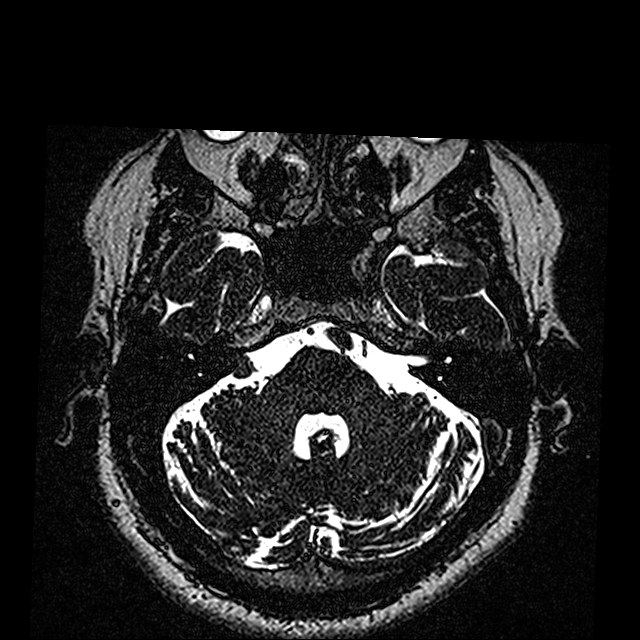
Routine clinical MRI of the inner ear region (axial, 1.5 T), man; right side of the patient on the left.
T2-weighted 3D SPACE image, slice 40/72 from the bottom; slice spacing 0.6 mm.
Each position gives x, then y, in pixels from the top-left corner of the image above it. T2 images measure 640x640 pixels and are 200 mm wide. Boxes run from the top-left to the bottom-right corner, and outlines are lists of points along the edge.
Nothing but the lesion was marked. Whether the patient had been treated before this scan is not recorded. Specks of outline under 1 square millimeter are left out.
There is a right-sided vestibular schwannoma, box [235, 356, 253, 379]. On this slice it is 7.9 mm along its longest axis and 5.9 mm across. Compared with the bright fluid it appears gray.
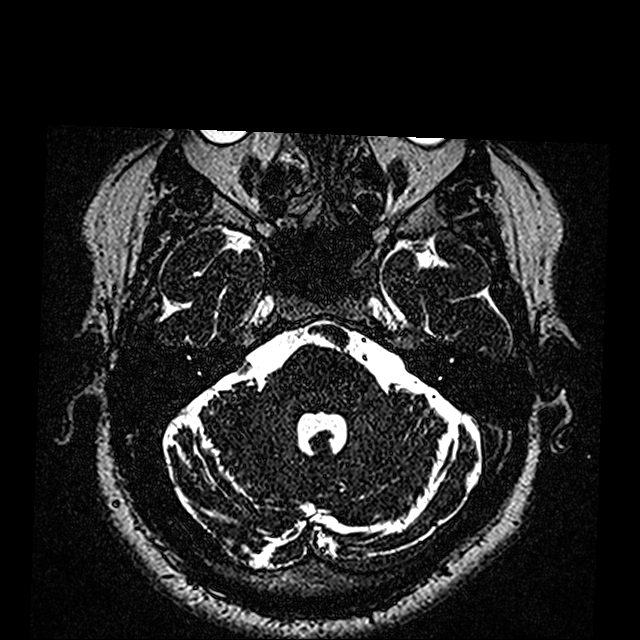
1.2 mm higher: slice 42/72.
Schwannoma, box [242, 364, 251, 372]. On this slice it is 3.7 mm along its longest axis and 1.6 mm across. The tumor's outline ends on this slice.
These levels pass through the upper part of a right vestibular schwannoma that spans 6.6 mm from bottom to top.